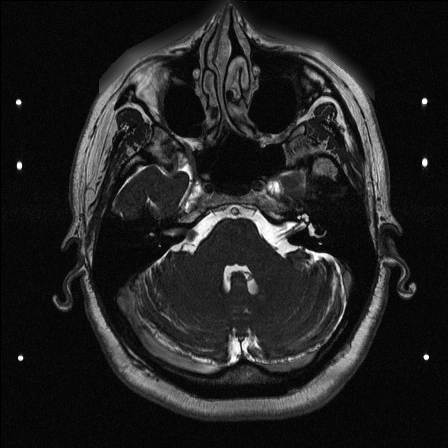
48-year-old woman. Axial 1.5 T MRI through the skull base and posterior fossa, done to plan Gamma Knife treatment; right side of the patient on the left.
Thin-slice T2-weighted CISS image, slice 34/80 from the bottom; slice spacing 1.5 mm.
Findings:
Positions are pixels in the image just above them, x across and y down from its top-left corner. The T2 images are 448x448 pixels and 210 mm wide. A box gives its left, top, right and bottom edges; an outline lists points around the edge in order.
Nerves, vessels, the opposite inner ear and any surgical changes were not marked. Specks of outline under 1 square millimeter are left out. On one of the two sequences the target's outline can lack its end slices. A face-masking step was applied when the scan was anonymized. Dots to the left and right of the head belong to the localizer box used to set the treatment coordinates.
There is a right-sided vestibular schwannoma, box (x1=174 y1=228 x2=195 y2=241). It measures 10 x 6.4 mm on this slice (longest diameter and the width at right angles to it). Its signal is lower than that of CSF on this sequence.
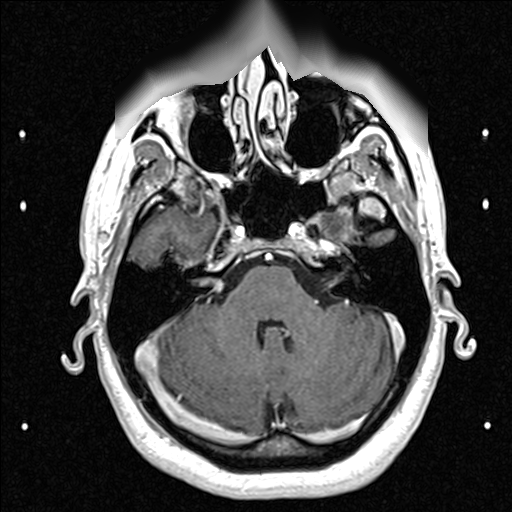
The matching T1-weighted with contrast slice (41 of 120).
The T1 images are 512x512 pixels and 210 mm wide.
The tumor on this image: outline (224,283), (223,288), (219,292), (215,291), (214,286), (211,284), (203,286), (200,285), (201,280), (208,278), (221,280). It measures 9.9 x 6.2 mm on this slice (longest diameter and the width at right angles to it). It is bright after contrast.
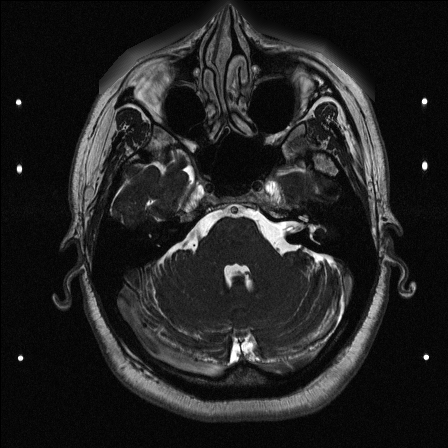
Thin-slice T2-weighted CISS, one slice higher (35/80).
The tumor on this image: box (x1=189 y1=231 x2=194 y2=237). It measures 3 x 2.5 mm on this slice (longest diameter and the width at right angles to it).
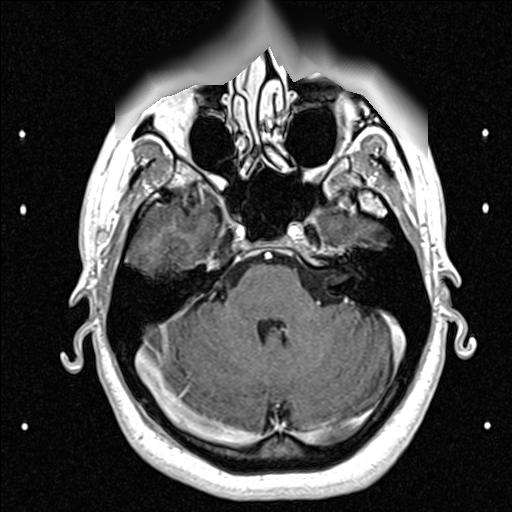
The matching T1-weighted with contrast slice (42 of 120).
The tumor on this image: box (x1=218 y1=282 x2=222 y2=288). It measures 2.3 x 1.9 mm on this slice (longest diameter and the width at right angles to it). This is the highest slice with a tumor outline.
IMPRESSION:
These levels pass through the upper part of the tumor, which is 9 mm tall in all.